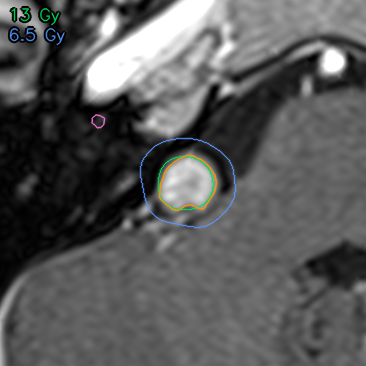
Gamma Knife treatment plan for a 44-year-old female patient, shown on enlarged axial MRI (50 mm across). The patient's right is on the left of the image.
Contrast-enhanced T1-weighted, lower part of the target.
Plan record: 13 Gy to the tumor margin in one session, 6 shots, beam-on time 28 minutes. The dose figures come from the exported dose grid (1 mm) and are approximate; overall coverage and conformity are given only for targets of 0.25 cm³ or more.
The orange line is the outline of the target, a right vestibular schwannoma. The green line is the prescription isodose, 13 Gy, and the blue line is half of it, 6.5 Gy. The pink line outlines the right cochlea. The prescription line covers about 95% of the target on this slice. On this slice the 6.5 Gy line does not reach the cochlea.
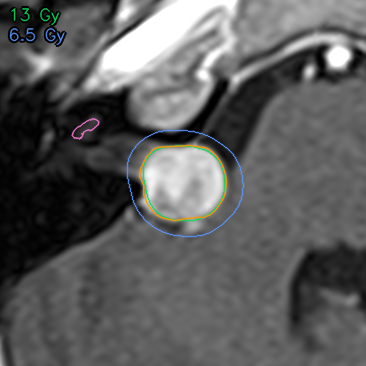
Level of the largest cross-section, contrast-enhanced T1-weighted.
The prescription line covers about 96% of the target on this slice. On this slice the 6.5 Gy line does not reach the cochlea.
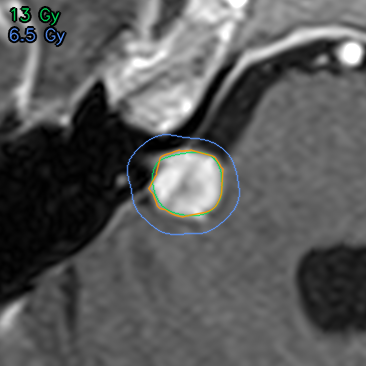
Contrast-enhanced T1-weighted, upper part of the target.
The prescription line covers about 95% of the target on this slice.
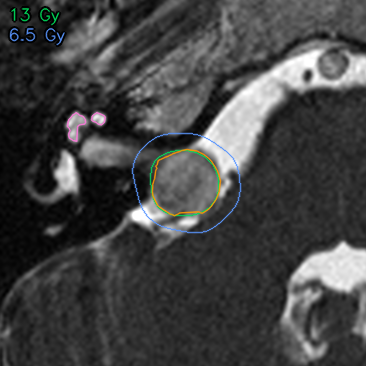
Cochlear level, high-resolution T2-weighted (CISS).
The prescription line covers about 98% of the target on this slice. On this slice the 6.5 Gy line does not reach the cochlea.
The 13 Gy line is the 43% isodose (maximum about 30 Gy). It encloses 0.61 cm³ and covers about 93% of the 0.63 cm³ target, with selectivity near 0.96, a Paddick index near 0.89 and a gradient index near 2.5.
Over all its slices, the cochlea receives a mean dose of about 1.3 Gy and a maximum of about 1.8 Gy.